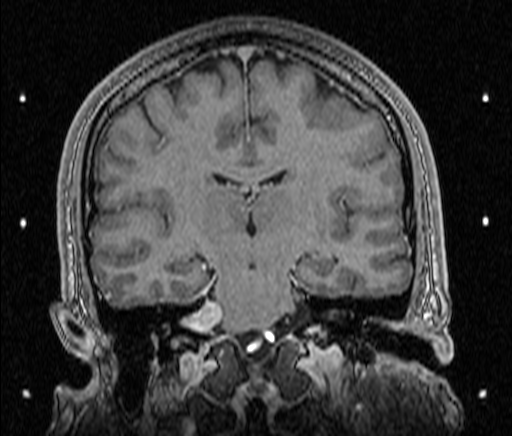
Coronal reformats of a 1.5 T MRI of the head in a 56-year-old man, acquired in the axial plane for Gamma Knife radiosurgery planning. The head is up and the patient's right is on the left of the image.
Contrast-enhanced T1-weighted MPRAGE, coronal plane.
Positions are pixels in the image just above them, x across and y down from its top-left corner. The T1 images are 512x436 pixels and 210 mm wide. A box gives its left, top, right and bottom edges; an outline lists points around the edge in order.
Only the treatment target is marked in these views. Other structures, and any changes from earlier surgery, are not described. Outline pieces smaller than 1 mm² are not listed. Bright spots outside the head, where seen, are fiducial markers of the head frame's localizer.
There is a right-sided vestibular schwannoma (acoustic neuroma), box {"x1": 182, "y1": 302, "x2": 223, "y2": 334}. Transverse 17 mm, craniocaudal 13 mm in this plane. The lesion enhances fairly homogeneously.
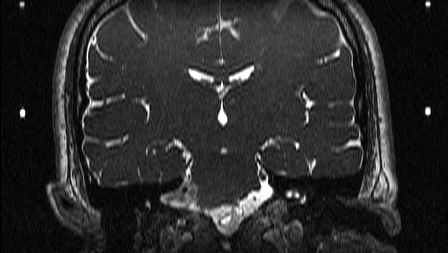
Thin-slice T2-weighted CISS, same coronal plane.
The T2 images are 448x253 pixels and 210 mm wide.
The tumor on this image: box {"x1": 162, "y1": 182, "x2": 198, "y2": 210}. Transverse 17 mm, craniocaudal 13 mm in this plane. It is darker than the cerebrospinal fluid.
Overall extent on T1: 18 mm transverse, 13 mm anteroposterior, 14 mm craniocaudal. Volume 1.1 cm³.